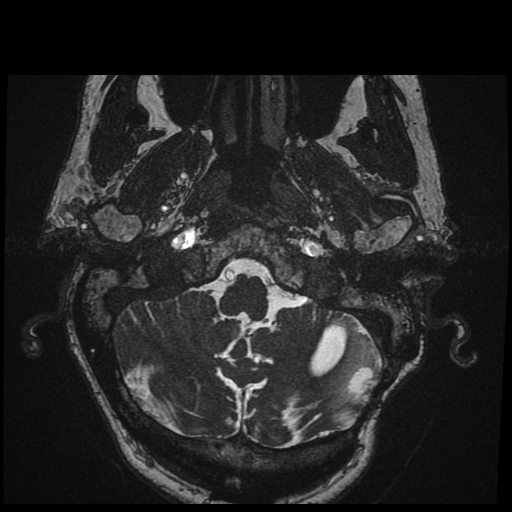
Axial 1.5 T MRI through the temporal bones and posterior fossa of a woman; standard radiological display.
Heavily T2-weighted 3D FIESTA, slice 14 of 72 (counted upward, 0.5 mm apart).
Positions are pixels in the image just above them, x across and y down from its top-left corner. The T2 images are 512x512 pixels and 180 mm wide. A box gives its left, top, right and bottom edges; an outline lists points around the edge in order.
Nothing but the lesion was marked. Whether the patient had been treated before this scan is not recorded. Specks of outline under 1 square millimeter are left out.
On the patient's left side there is a vestibular schwannoma: outline (346 328), (337 325), (330 325), (326 329), (323 340), (312 358), (312 371), (315 374), (324 374), (332 365), (336 363), (344 350). On this slice it is 19 mm along its longest axis and 9.5 mm across.
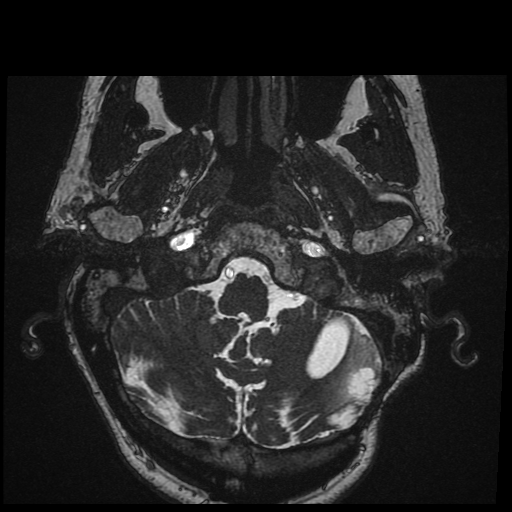
Slice 16 of 72, 1 mm higher.
Schwannoma, outline (342 319), (333 319), (319 336), (318 342), (309 360), (310 374), (316 377), (323 377), (335 367), (341 359), (346 349), (348 339), (348 325). On this slice it is 22 mm along its longest axis and 11 mm across.
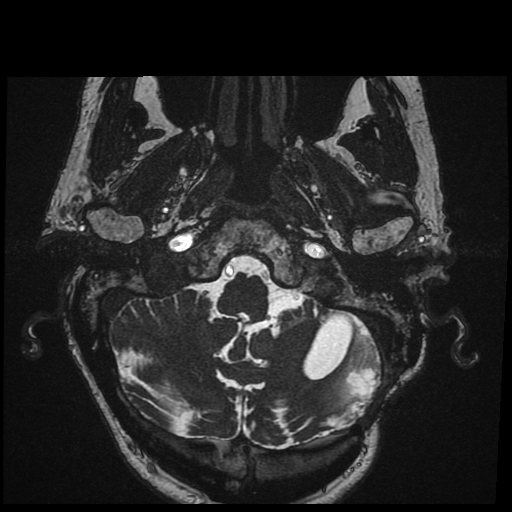
Slice 18 of 72, 1 mm higher.
Schwannoma, outline (349 316), (334 313), (329 321), (322 326), (304 359), (303 374), (311 379), (321 379), (338 365), (347 350), (347 345), (350 343), (351 326). On this slice it is 26 mm along its longest axis and 13 mm across.
These levels pass through the lower part of a left vestibular schwannoma that spans 30 mm from bottom to top.